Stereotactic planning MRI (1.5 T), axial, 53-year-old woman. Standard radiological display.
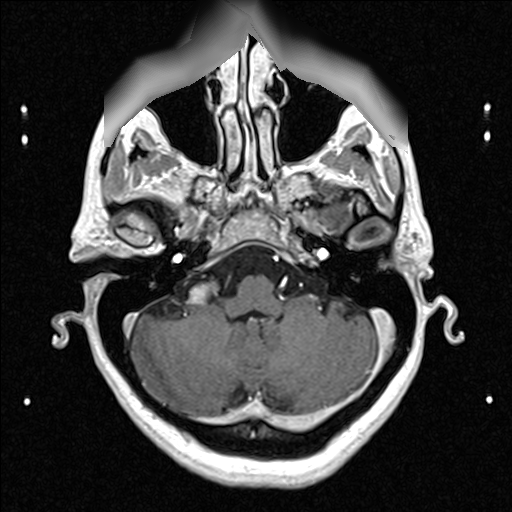
Slice 33 of 120, T1-weighted with contrast (1.5 mm spacing, numbered from below).
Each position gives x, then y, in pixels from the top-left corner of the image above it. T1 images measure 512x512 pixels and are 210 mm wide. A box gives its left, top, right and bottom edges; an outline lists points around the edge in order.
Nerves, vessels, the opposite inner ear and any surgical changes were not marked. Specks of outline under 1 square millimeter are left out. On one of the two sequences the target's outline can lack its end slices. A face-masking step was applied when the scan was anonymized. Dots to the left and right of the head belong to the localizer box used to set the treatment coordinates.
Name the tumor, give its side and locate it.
On the patient's right side there is an acoustic neuroma (vestibular schwannoma): box (x1=190 y1=282 x2=218 y2=304). On this slice it is 13 mm along its longest axis and 7.4 mm across. It enhances and is brighter than brain. This is the lowest slice with a tumor outline.
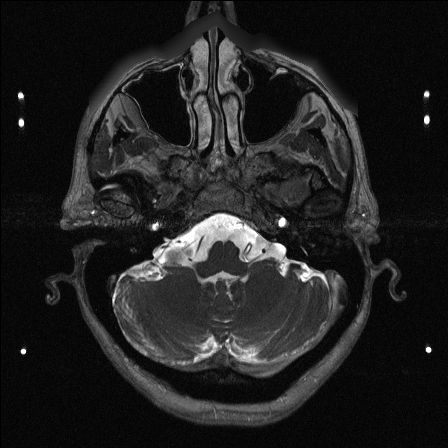
Nearly the same level, thin-slice T2-weighted CISS, slice 13/80.
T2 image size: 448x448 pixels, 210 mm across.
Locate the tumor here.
Schwannoma, box (x1=166 y1=247 x2=191 y2=267). On this slice it is 14 mm along its longest axis and 7.5 mm across. Its signal is lower than that of CSF on this sequence.
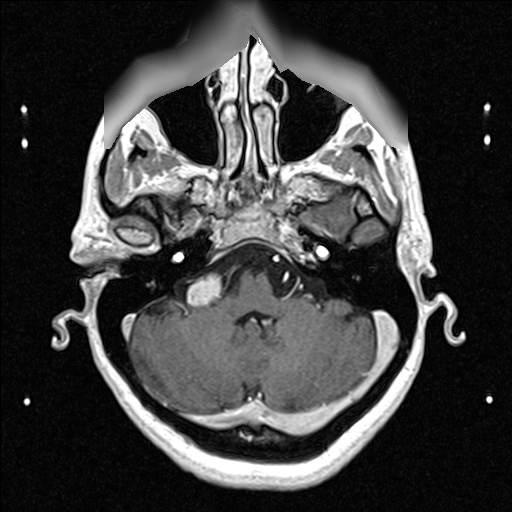
Slice 34 of 120, T1-weighted with contrast.
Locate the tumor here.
Schwannoma, box (x1=187 y1=275 x2=221 y2=307). On this slice it is 17 mm along its longest axis and 11 mm across. Enhancement is strong and mostly uniform.
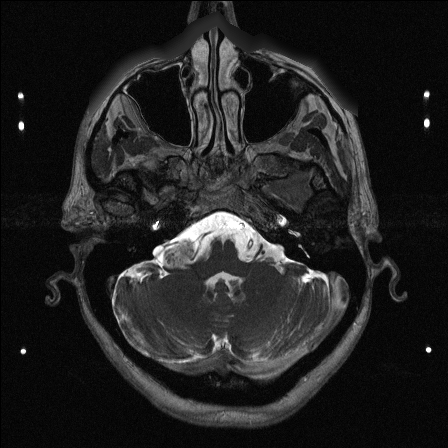
Nearly the same level, thin-slice T2-weighted CISS, slice 14/80.
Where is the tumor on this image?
Schwannoma, box (x1=164 y1=240 x2=194 y2=269). On this slice it is 17 mm along its longest axis and 11 mm across.
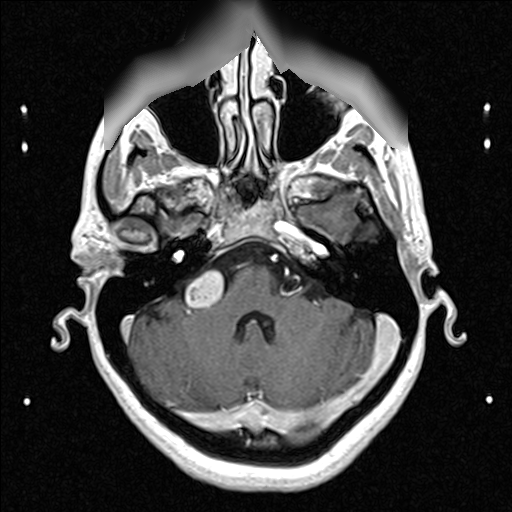
Slice 35 of 120, T1-weighted with contrast.
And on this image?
Schwannoma, box (x1=185 y1=270 x2=224 y2=309). On this slice it is 19 mm along its longest axis and 14 mm across.
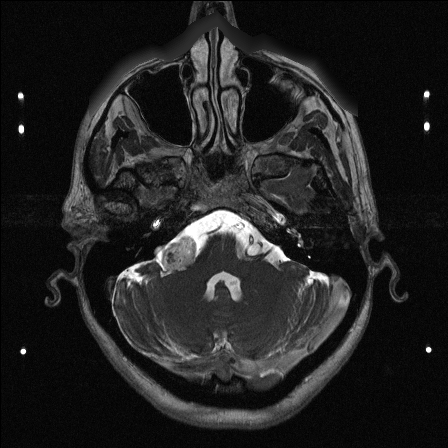
Nearly the same level, thin-slice T2-weighted CISS, slice 15/80.
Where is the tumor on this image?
Schwannoma, box (x1=162 y1=237 x2=196 y2=270). On this slice it is 19 mm along its longest axis and 14 mm across. It is darker than the cerebrospinal fluid.
These levels pass through the lower part of a right acoustic neuroma (vestibular schwannoma) that spans 18 mm from bottom to top.